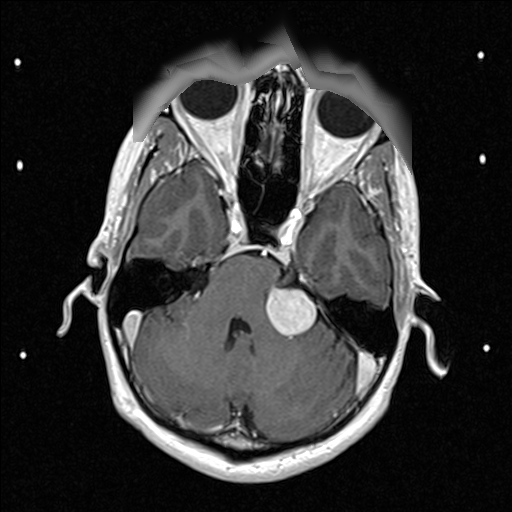
Axial MRI of the head at 1.5 T in a 55-year-old woman, acquired for Gamma Knife radiosurgery planning. The patient's right is on the left of the image.
Contrast-enhanced T1-weighted, slice 51 of 120 (counted upward, 1.5 mm apart).
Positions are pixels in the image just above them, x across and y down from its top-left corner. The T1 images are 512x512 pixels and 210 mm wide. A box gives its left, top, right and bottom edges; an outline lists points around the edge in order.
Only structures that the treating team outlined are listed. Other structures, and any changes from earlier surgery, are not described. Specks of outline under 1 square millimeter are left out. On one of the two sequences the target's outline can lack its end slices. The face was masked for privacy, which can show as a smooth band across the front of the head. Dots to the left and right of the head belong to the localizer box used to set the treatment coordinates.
There is a left-sided acoustic neuroma (vestibular schwannoma), box x1=266, y1=289, x2=316, y2=335. On this slice it is 22 mm along its longest axis and 18 mm across. Enhancement is strong and mostly uniform.
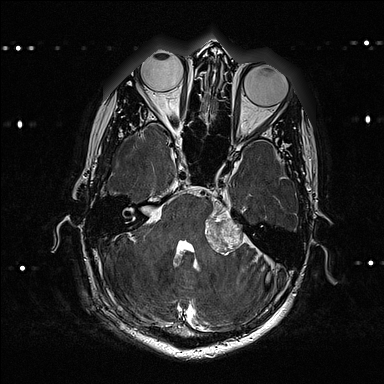
Nearly the same level, high-resolution T2-weighted, slice 22/40.
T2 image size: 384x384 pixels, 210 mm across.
Schwannoma, box x1=205, y1=217, x2=243, y2=253. On this slice it is 22 mm along its longest axis and 19 mm across.
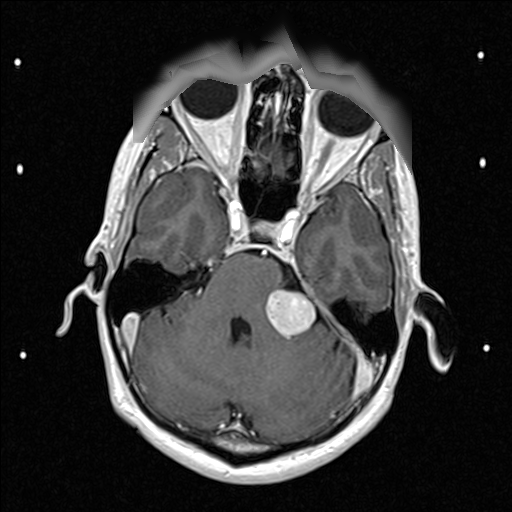
Contrast-enhanced T1-weighted, one slice higher (52/120).
Schwannoma, box x1=266, y1=290, x2=316, y2=335. On this slice it is 21 mm along its longest axis and 18 mm across. Enhancement is strong and mostly uniform.
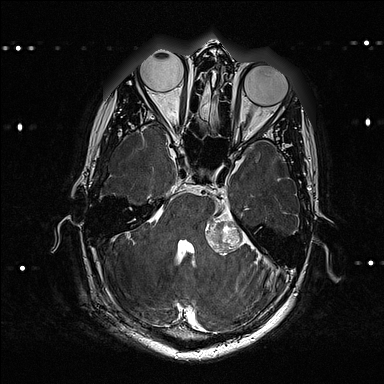
Nearly the same level, high-resolution T2-weighted, slice 23/40.
Schwannoma, box x1=205, y1=219, x2=242, y2=253. On this slice it is 21 mm along its longest axis and 18 mm across.
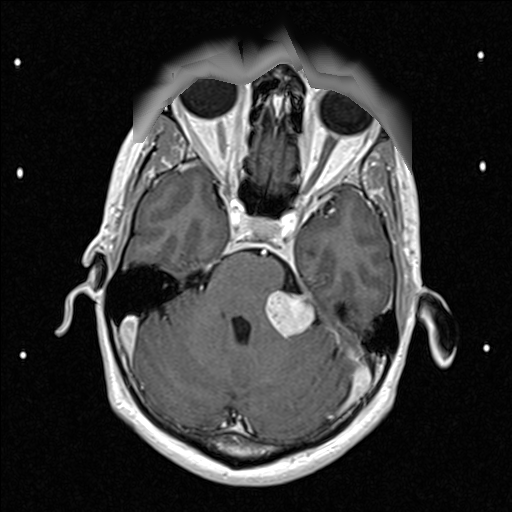
Contrast-enhanced T1-weighted, one slice higher (53/120).
Schwannoma, box x1=266, y1=291, x2=315, y2=335. On this slice it is 21 mm along its longest axis and 18 mm across. It enhances and is brighter than brain.
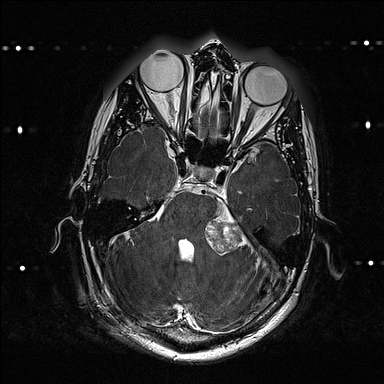
Nearly the same level, high-resolution T2-weighted, slice 24/40.
Schwannoma, box x1=205, y1=220, x2=241, y2=253. On this slice it is 21 mm along its longest axis and 18 mm across.
These levels pass through the middle part of a left acoustic neuroma (vestibular schwannoma) that spans 22 mm from bottom to top.